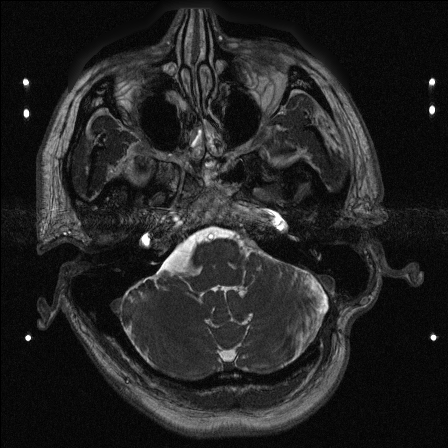
MRI through the posterior fossa, axial plane, 1.5 T. 51-year-old male patient; planning study for stereotactic radiosurgery. Anterior is up and the patient's left is on the viewer's right.
CISS, slice 14 of 80 (counted upward, 1.5 mm apart).
Findings:
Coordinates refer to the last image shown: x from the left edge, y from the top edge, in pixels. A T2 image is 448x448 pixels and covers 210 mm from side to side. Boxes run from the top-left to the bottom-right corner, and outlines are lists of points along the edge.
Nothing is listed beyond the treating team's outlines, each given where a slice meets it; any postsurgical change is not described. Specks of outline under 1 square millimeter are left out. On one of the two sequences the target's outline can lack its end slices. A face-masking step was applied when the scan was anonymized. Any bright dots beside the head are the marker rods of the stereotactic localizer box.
There is a left-sided acoustic neuroma (vestibular schwannoma), box {"x1": 242, "y1": 236, "x2": 255, "y2": 250}. Longest in-plane diameter 7.8 mm, perpendicular width 4.1 mm.
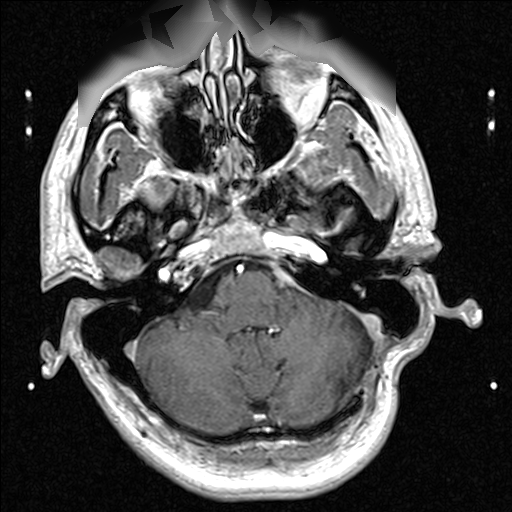
The matching contrast-enhanced T1-weighted slice (24 of 120).
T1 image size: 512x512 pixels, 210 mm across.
Schwannoma, box {"x1": 274, "y1": 268, "x2": 291, "y2": 285}. Longest in-plane diameter 8.2 mm, perpendicular width 4.3 mm. It enhances and is brighter than brain.
Summary:
This level passes through the lower part of the tumor, which is 26 mm tall in all.